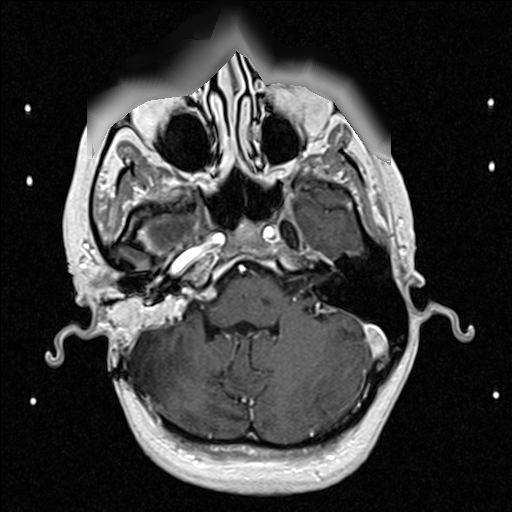
Stereotactic planning MRI (1.5 T), axial, 49-year-old female patient. Standard radiological display.
Contrast-enhanced T1-weighted 3D gradient-echo image, slice 33/120 from the bottom; slice spacing 1.5 mm.
Findings:
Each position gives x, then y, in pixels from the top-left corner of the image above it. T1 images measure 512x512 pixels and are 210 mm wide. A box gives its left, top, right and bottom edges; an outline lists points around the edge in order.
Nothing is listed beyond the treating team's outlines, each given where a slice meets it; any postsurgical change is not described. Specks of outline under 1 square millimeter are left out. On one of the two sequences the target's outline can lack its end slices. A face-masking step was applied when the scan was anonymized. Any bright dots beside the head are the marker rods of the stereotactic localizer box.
Vestibular schwannoma on the right, outline [200,297], [200,293], [210,286], [213,287], [217,292], [216,297], [209,301], [204,297]. It measures 7.1 x 5.8 mm on this slice (longest diameter and the width at right angles to it). It is bright after contrast.
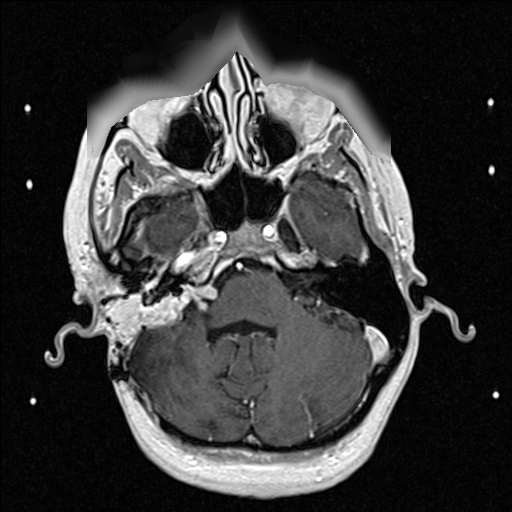
Next slice up, contrast-enhanced T1-weighted 3D gradient-echo (34 of 120).
The tumor on this image: outline [191,291], [194,288], [210,286], [217,290], [217,297], [214,300], [206,298], [202,298], [202,301], [207,304], [208,306], [205,311], [199,309], [197,303], [198,298], [193,295]. It measures 11 x 10 mm on this slice (longest diameter and the width at right angles to it). It is bright after contrast.
Impression:
These levels pass through the lower part of the tumor, which is 18 mm tall in all.